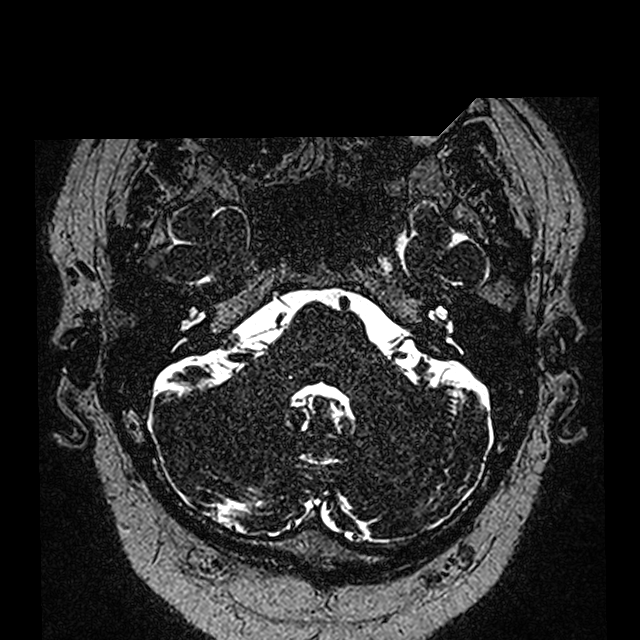
Axial 1.5 T MRI through the temporal bones and posterior fossa of a male patient; standard radiological display. The slices are somewhat oblique; heights and depths follow the stack.
Heavily T2-weighted image, slice 34/72 from the bottom; slice spacing 0.6 mm.
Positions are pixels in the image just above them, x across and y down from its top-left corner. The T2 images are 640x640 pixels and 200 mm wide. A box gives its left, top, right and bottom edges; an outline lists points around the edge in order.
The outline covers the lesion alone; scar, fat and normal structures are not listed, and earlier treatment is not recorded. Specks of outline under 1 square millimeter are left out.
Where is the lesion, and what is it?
There is a right-sided acoustic neuroma (vestibular schwannoma), box {"x1": 220, "y1": 336, "x2": 239, "y2": 349}. On this slice it is 7.1 mm along its longest axis and 4.6 mm across. This slice clips the lower edge of the tumor.
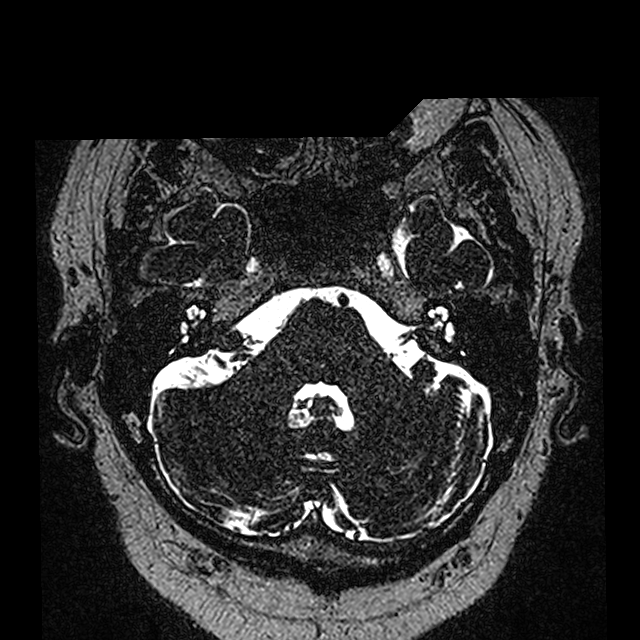
Slice 36 of 72.
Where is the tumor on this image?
The tumor on this image: box {"x1": 201, "y1": 325, "x2": 243, "y2": 352}. On this slice it is 14 mm along its longest axis and 7.9 mm across. Compared with the bright fluid it appears gray.
These levels pass through the lower part of a right acoustic neuroma (vestibular schwannoma) that spans 9.6 mm from bottom to top.